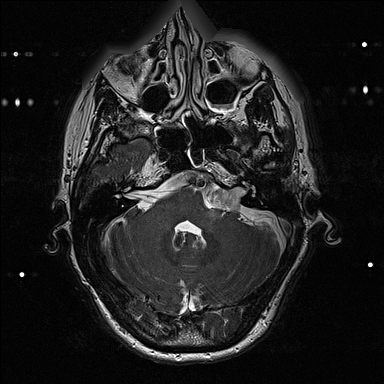
Axial MRI of the head at 1.5 T in a 64-year-old female patient, acquired for Gamma Knife radiosurgery planning. The patient's right is on the left of the image.
Thin-slice T2-weighted TSE, slice 15 of 40 (counted upward, 1.5 mm apart).
Findings:
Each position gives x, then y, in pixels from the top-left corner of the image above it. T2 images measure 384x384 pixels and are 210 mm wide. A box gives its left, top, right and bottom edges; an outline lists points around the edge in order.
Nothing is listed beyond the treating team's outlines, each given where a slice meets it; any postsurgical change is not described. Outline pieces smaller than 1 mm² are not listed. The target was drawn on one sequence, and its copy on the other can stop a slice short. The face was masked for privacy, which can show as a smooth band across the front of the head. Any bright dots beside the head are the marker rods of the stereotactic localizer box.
On the patient's left side there is an acoustic neuroma (vestibular schwannoma): outline (247 191), (246 194), (240 199), (239 202), (241 208), (238 212), (236 213), (219 209), (212 206), (208 202), (205 195), (208 189), (215 186), (226 190), (241 187). Longest in-plane diameter 23 mm, perpendicular width 16 mm. It is darker than the cerebrospinal fluid.
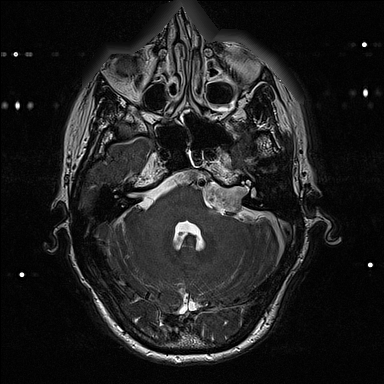
Slice 16 of 40, thin-slice T2-weighted TSE.
Schwannoma, outline (248 191), (241 199), (240 202), (242 207), (238 212), (226 211), (211 205), (205 199), (203 194), (204 189), (207 184), (212 184), (225 188), (242 187), (247 188). Longest in-plane diameter 25 mm, perpendicular width 17 mm.
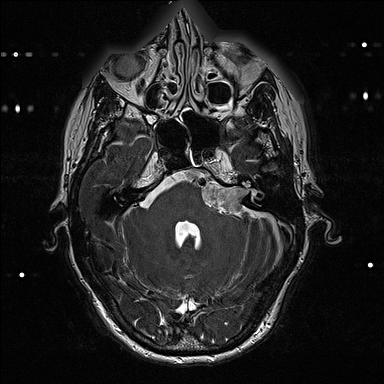
Slice 17 of 40, thin-slice T2-weighted TSE.
Schwannoma, outline (248 193), (241 198), (240 202), (242 209), (238 212), (224 211), (212 207), (205 202), (201 194), (203 187), (209 183), (215 183), (223 188), (237 187), (246 189). Longest in-plane diameter 26 mm, perpendicular width 16 mm.
IMPRESSION:
These levels pass through the middle part of the tumor, which is 21 mm tall in all.